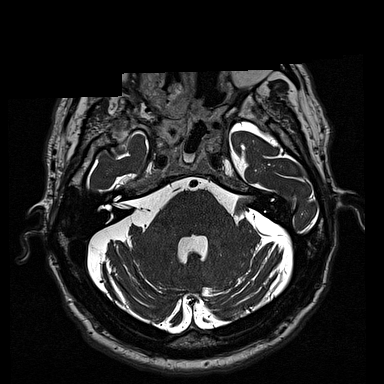
Routine clinical MRI of the inner ear region (axial, 3 T), male patient; right side of the patient on the left.
Slice 25 of 60, high-resolution T2-weighted (SPACE) (0.5 mm spacing, numbered from below).
Findings:
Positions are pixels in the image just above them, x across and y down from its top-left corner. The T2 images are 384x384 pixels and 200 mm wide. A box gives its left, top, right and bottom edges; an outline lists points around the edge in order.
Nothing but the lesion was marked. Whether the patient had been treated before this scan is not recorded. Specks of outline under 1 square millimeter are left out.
Vestibular schwannoma (acoustic neuroma) on the left, box {"left": 234, "top": 197, "right": 252, "bottom": 215}. It measures 12 x 7.3 mm on this slice (longest diameter and the width at right angles to it). Its signal is lower than that of CSF on this sequence.
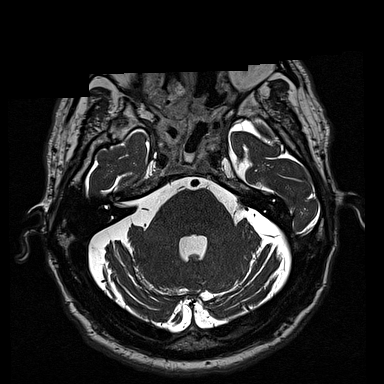
Slice 27 of 60.
Schwannoma, box {"left": 236, "top": 204, "right": 244, "bottom": 212}. It measures 4.3 x 4.3 mm on this slice (longest diameter and the width at right angles to it). This is the highest slice with a tumor outline.
Impression:
These levels pass through the upper part of the tumor, which is 9 mm tall in all.